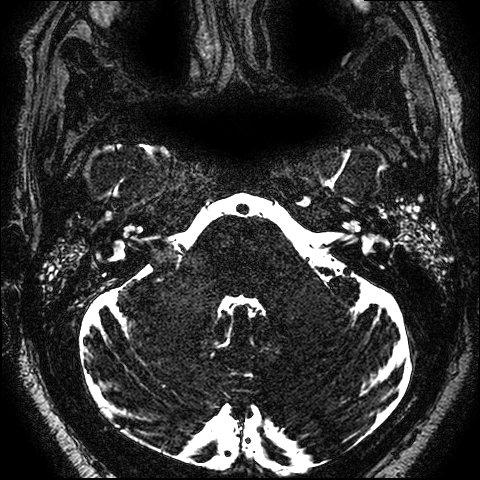
Axial 3 T MRI through the temporal bones and posterior fossa of a male patient; standard radiological display.
Slice 25 of 45, T2-weighted 3D DRIVE (0.4 mm spacing, numbered from below).
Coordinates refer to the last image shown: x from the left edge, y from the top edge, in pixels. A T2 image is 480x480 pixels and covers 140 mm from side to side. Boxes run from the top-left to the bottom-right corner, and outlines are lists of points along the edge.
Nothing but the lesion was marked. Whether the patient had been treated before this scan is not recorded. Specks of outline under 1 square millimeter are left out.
On the patient's right side there is a vestibular schwannoma: outline (143,242), (144,250), (156,274), (160,276), (166,276), (174,272), (178,265), (178,256), (172,244), (160,239), (148,240). It measures 12 x 9.5 mm on this slice (longest diameter and the width at right angles to it). Its signal is lower than that of CSF on this sequence.
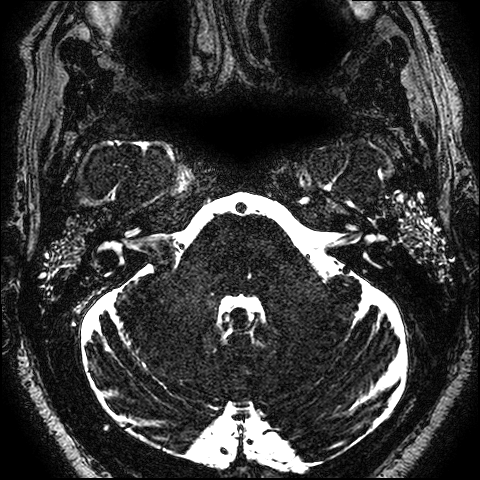
Slice 28 of 45.
Tumor: outline (147,241), (142,246), (142,249), (146,251), (147,262), (153,267), (153,269), (156,270), (158,273), (165,273), (172,270), (176,262), (176,251), (174,250), (172,243), (166,239), (154,239), (152,241). It measures 11 x 9.5 mm on this slice (longest diameter and the width at right angles to it).
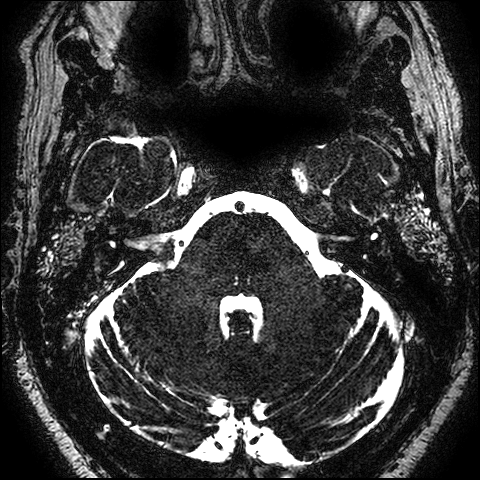
Slice 31 of 45.
Tumor: box (x1=157 y1=241 x2=174 y2=261). It measures 6.6 x 4.7 mm on this slice (longest diameter and the width at right angles to it).
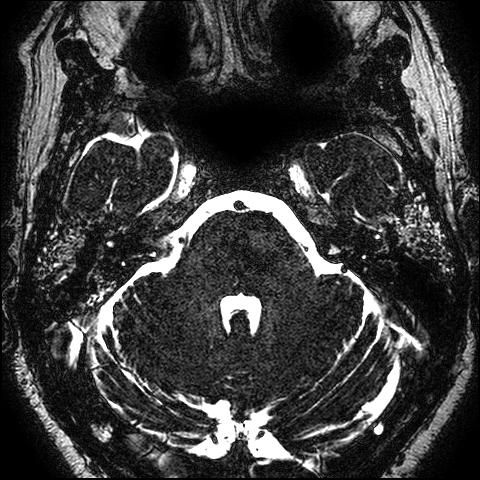
Slice 34 of 45.
Tumor: box (x1=157 y1=242 x2=173 y2=260). It measures 6.6 x 3.1 mm on this slice (longest diameter and the width at right angles to it). This is the highest slice with a tumor outline.
These levels pass through the upper part of the tumor, which is 9.2 mm tall in all.